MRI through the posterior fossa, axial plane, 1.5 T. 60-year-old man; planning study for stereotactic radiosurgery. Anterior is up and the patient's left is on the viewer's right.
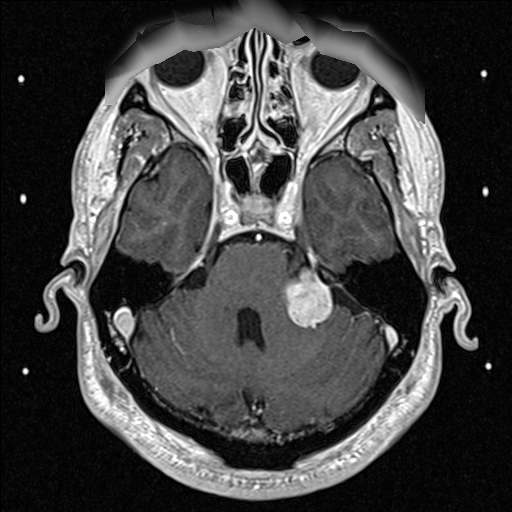
Post-gadolinium T1-weighted, slice 36 of 120 (counted upward, 1.5 mm apart).
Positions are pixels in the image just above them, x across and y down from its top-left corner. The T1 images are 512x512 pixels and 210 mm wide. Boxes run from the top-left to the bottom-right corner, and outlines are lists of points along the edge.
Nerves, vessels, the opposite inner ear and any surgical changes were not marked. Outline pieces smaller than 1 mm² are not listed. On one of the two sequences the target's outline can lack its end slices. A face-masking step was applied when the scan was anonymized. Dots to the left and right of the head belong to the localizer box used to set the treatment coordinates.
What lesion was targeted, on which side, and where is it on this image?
There is a left-sided vestibular schwannoma, box x1=284, y1=270, x2=332, y2=328. It measures 24 x 20 mm on this slice (longest diameter and the width at right angles to it). Enhancement is strong and mostly uniform.
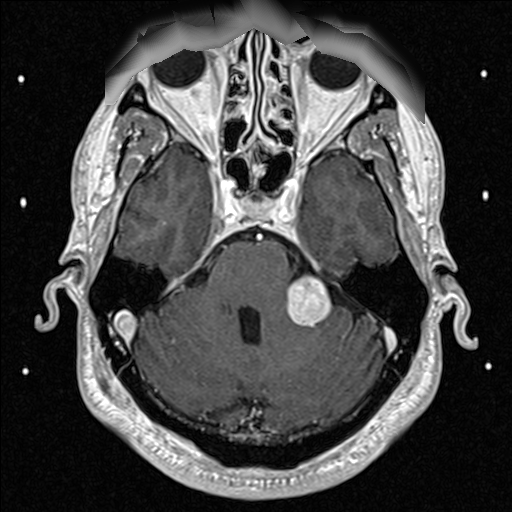
Slice 37 of 120, post-gadolinium T1-weighted.
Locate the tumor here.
Tumor: box x1=287, y1=277, x2=331, y2=326. It measures 20 x 19 mm on this slice (longest diameter and the width at right angles to it). Enhancement is strong and mostly uniform.
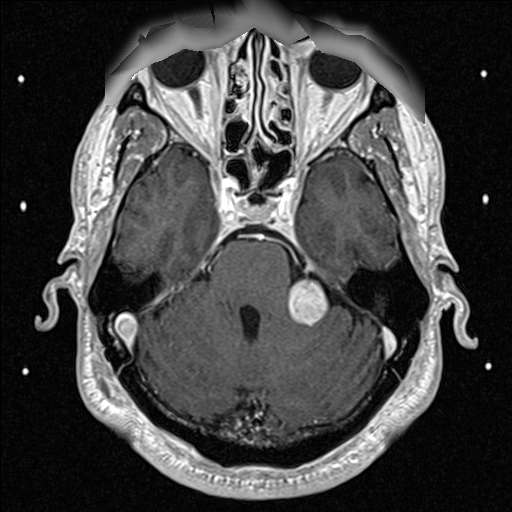
Slice 38 of 120, post-gadolinium T1-weighted.
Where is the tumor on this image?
Tumor: box x1=288, y1=280, x2=328, y2=324. It measures 18 x 16 mm on this slice (longest diameter and the width at right angles to it). Enhancement is strong and mostly uniform.
These levels pass through the upper part of a left vestibular schwannoma that spans 27 mm from bottom to top.